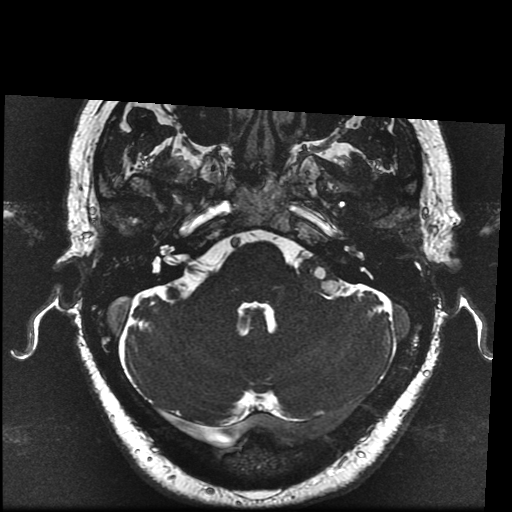
Routine clinical MRI of the inner ear region (axial, 1.5 T), female patient; right side of the patient on the left.
High-resolution T2-weighted (FIESTA), slice 23 of 64 (counted upward, 0.5 mm apart).
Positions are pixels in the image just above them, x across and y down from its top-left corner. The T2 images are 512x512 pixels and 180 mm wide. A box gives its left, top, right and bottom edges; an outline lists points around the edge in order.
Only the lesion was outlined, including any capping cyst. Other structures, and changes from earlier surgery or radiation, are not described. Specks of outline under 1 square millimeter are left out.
Left vestibular schwannoma: box {"left": 298, "top": 255, "right": 340, "bottom": 296}. On this slice it is 17 mm along its longest axis and 12 mm across.
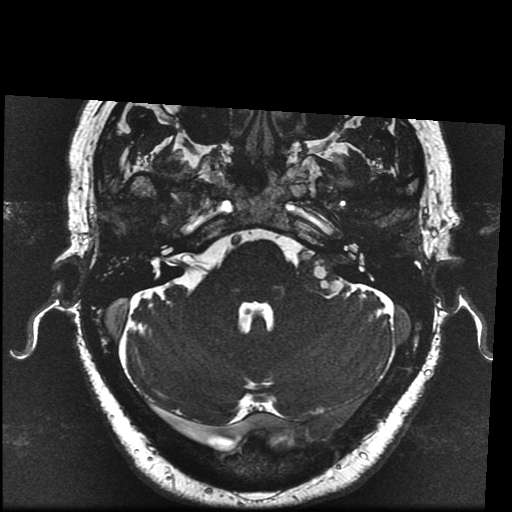
Slice 25 of 64, 1 mm higher.
The tumor on this image: box {"left": 297, "top": 250, "right": 354, "bottom": 297}. On this slice it is 21 mm along its longest axis and 18 mm across.
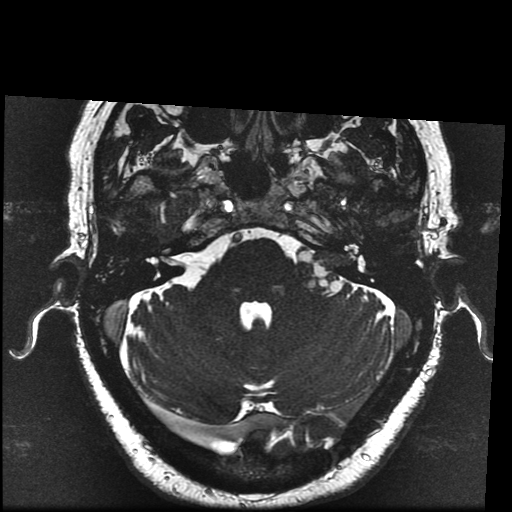
Slice 27 of 64, 1 mm higher.
The tumor on this image: box {"left": 297, "top": 247, "right": 352, "bottom": 295}. On this slice it is 20 mm along its longest axis and 16 mm across.
These levels pass through the middle part of the tumor, which is 22 mm tall in all.